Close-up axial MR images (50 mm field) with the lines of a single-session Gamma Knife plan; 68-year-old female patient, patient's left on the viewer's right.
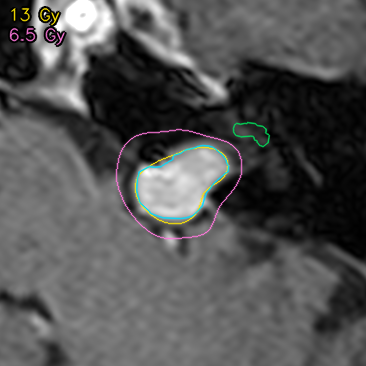
Contrast-enhanced T1-weighted, lower part of the target.
Findings:
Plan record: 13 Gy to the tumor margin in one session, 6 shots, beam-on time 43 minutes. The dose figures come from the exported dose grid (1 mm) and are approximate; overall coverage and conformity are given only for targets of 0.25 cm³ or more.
A left vestibular schwannoma is outlined in cyan. The prescription dose of 13 Gy is drawn in yellow and the 6.5 Gy isodose in pink. Green: the left cochlea. The prescription line encloses essentially the whole target on this slice. The cochlea lies outside the 6.5 Gy line on this slice.
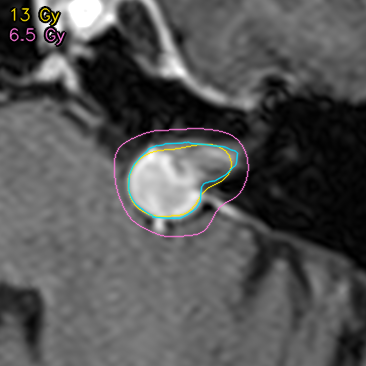
Contrast-enhanced T1-weighted, largest cross-section of the target.
On this slice about 92% of the target is inside the prescription isodose.
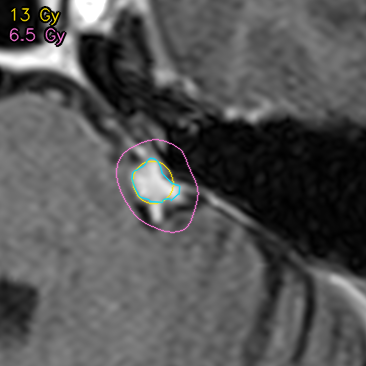
Contrast-enhanced T1-weighted, upper part of the target.
On this slice about 91% of the target is inside the prescription isodose.
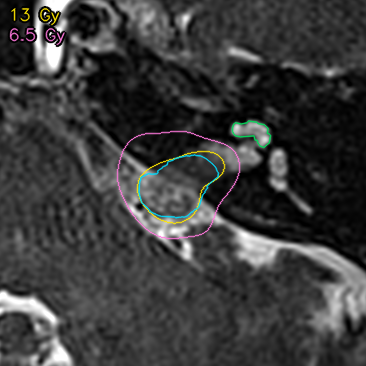
Cochlear level, high-resolution T2-weighted.
The prescription line encloses essentially the whole target on this slice. The cochlea lies outside the 6.5 Gy line on this slice.
Summary:
The 13 Gy line is the 46% isodose (maximum about 29 Gy). It encloses 0.62 cm³ and covers about 93% of the 0.61 cm³ target, with selectivity near 0.90, a Paddick index near 0.84 and a gradient index near 2.8.
Whole-cochlea dose: mean ~2.4 Gy, maximum ~4.4 Gy.